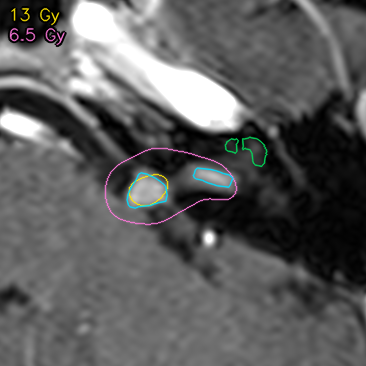
Gamma Knife treatment plan for a 51-year-old female patient, shown on enlarged axial MRI (50 mm across). The patient's right is on the left of the image.
Lower level, T1-weighted with contrast.
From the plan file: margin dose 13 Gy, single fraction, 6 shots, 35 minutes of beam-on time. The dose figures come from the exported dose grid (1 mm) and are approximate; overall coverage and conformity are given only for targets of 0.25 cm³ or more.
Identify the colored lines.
Cyan: the target, a left acoustic neuroma (vestibular schwannoma). Yellow: the 13 Gy prescription isodose line. Pink: the 6.5 Gy line, half the prescription. Green: the left cochlea. On this slice about 56% of the target is inside the prescription isodose, and the rest lies outside it. On this slice the 6.5 Gy line does not reach the cochlea.
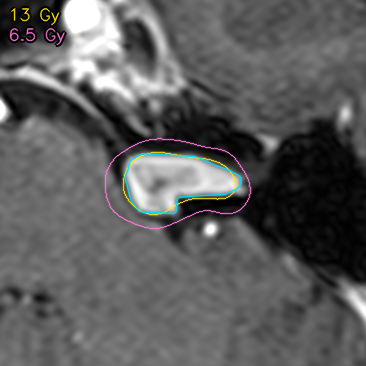
T1-weighted with contrast, largest cross-section of the target.
On this slice about 96% of the target is inside the prescription isodose.
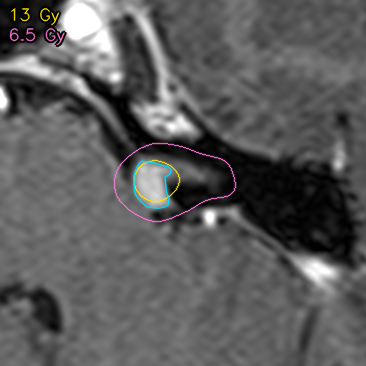
T1-weighted with contrast, upper part of the target.
On this slice about 82% of the target is inside the prescription isodose, and the rest lies outside it.
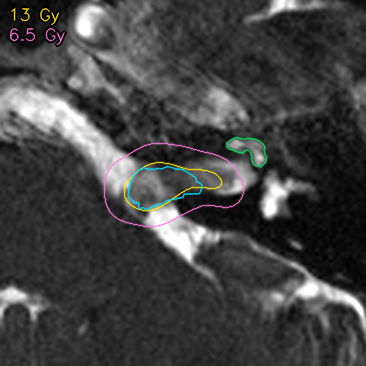
High-resolution T2-weighted (CISS), level of the cochlea.
On this slice about 95% of the target is inside the prescription isodose. On this slice the 6.5 Gy line does not reach the cochlea.
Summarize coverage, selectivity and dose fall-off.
The target volume is 0.43 cm³ and the prescription isodose volume is 0.45 cm³. Coverage is about 89% and selectivity about 0.87, for a Paddick conformity index of about 0.78. The gradient index is about 3.0. The maximum dose is about 25 Gy, so the prescription falls on the 52% isodose.
Whole-cochlea dose: mean ~2.3 Gy, maximum ~4.4 Gy.